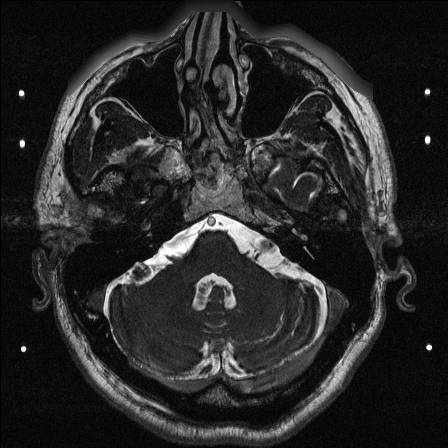
Stereotactic planning MRI (1.5 T), axial, 65-year-old male patient. Standard radiological display.
Heavily T2-weighted 3D CISS, slice 27 of 80 (counted upward, 1.5 mm apart).
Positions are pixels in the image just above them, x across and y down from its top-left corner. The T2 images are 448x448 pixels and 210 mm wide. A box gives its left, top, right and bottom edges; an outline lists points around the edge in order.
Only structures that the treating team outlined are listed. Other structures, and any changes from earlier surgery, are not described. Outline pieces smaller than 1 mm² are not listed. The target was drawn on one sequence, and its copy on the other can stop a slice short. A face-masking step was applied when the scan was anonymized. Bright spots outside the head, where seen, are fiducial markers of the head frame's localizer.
There is a left-sided vestibular schwannoma (acoustic neuroma), box [260, 239, 276, 249]. On this slice it is 7.6 mm along its longest axis and 4.5 mm across.
The left cochlea: box [292, 228, 296, 234].
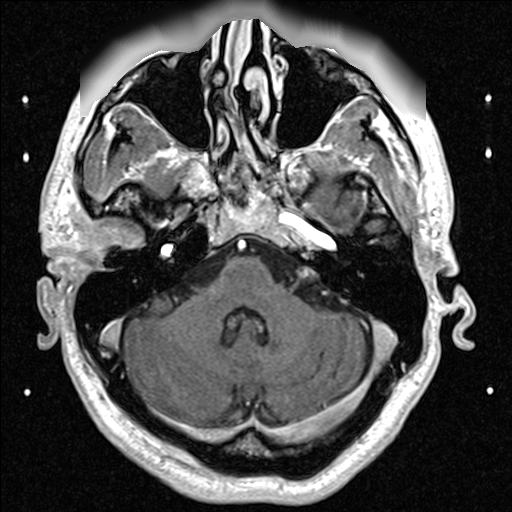
Contrast-enhanced T1-weighted 3D gradient-echo image at about the same level (slice 34 of 120).
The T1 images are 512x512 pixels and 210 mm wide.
Schwannoma, box [297, 267, 316, 278]. On this slice it is 7.5 mm along its longest axis and 4.5 mm across. The lesion enhances. This is the lowest slice with a tumor outline.
The left cochlea: box [334, 254, 339, 261].
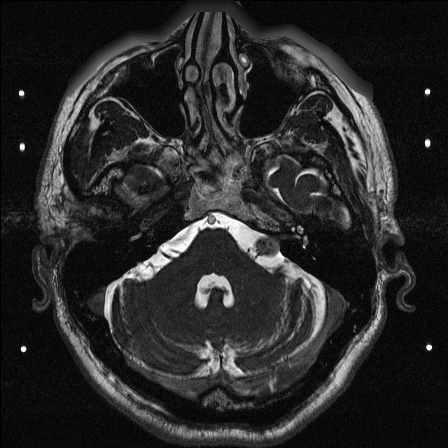
Next slice up, heavily T2-weighted 3D CISS (28 of 80).
Schwannoma, outline (280, 246), (279, 251), (276, 253), (265, 256), (258, 254), (255, 251), (253, 245), (254, 243), (259, 239), (267, 236), (274, 237), (277, 240). On this slice it is 12 mm along its longest axis and 9.3 mm across. Compared with the bright fluid it appears gray.
The left cochlea: 2 parts, box [297, 225, 304, 234]; box [291, 227, 295, 232].
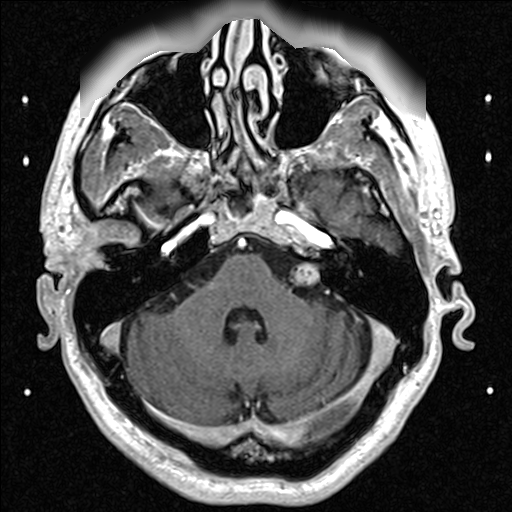
Contrast-enhanced T1-weighted 3D gradient-echo image at about the same level (slice 35 of 120).
Schwannoma, outline (290, 274), (291, 271), (296, 266), (305, 263), (313, 265), (317, 267), (320, 275), (318, 280), (311, 284), (303, 286), (295, 284), (292, 280). On this slice it is 12 mm along its longest axis and 9.2 mm across. Enhancement is heterogeneous, with some poorly enhancing parts.
The left cochlea: 2 parts, box [340, 251, 347, 261]; box [333, 253, 337, 258].
These levels pass through the lower part of a left vestibular schwannoma (acoustic neuroma) that spans 16 mm from bottom to top.
The shortest distance from the tumor to the cochlea, over all slices, is 2.3 mm.